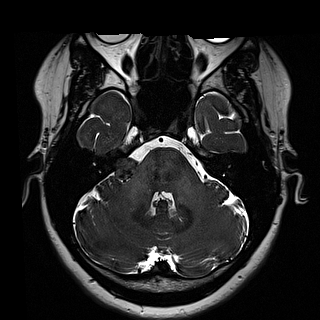
Axial 3 T MRI through the temporal bones and posterior fossa of a woman; standard radiological display.
Slice 16 of 28, heavily T2-weighted (1 mm spacing, numbered from below).
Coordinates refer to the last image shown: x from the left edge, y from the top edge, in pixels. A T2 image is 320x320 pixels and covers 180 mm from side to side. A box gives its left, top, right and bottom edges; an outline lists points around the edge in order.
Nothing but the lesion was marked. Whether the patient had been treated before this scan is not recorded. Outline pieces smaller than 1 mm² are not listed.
Right acoustic neuroma (vestibular schwannoma): box left=115, top=158, right=138, bottom=181. It measures 15 x 12 mm on this slice (longest diameter and the width at right angles to it). It is darker than the cerebrospinal fluid.
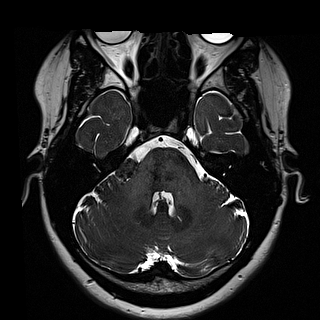
1 mm higher: slice 17/28.
The tumor on this image: box left=116, top=159, right=136, bottom=180. It measures 13 x 9.8 mm on this slice (longest diameter and the width at right angles to it). Its signal is lower than that of CSF on this sequence.
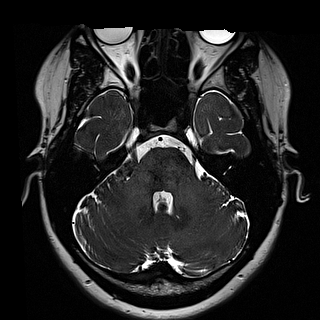
1 mm higher: slice 18/28.
The tumor on this image: box left=117, top=160, right=136, bottom=179. It measures 13 x 7.8 mm on this slice (longest diameter and the width at right angles to it). It is darker than the cerebrospinal fluid.
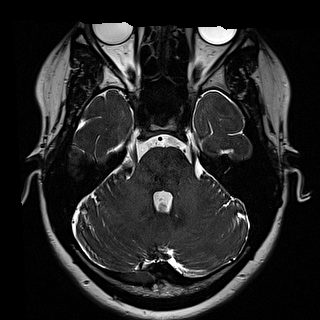
1 mm higher: slice 19/28.
The tumor on this image: box left=118, top=161, right=133, bottom=180. It measures 12 x 7.4 mm on this slice (longest diameter and the width at right angles to it). It is darker than the cerebrospinal fluid.
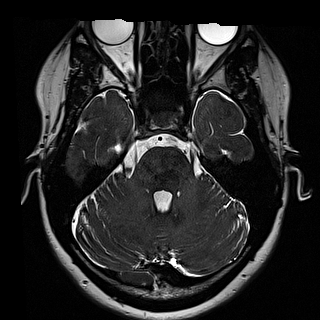
1 mm higher: slice 20/28.
The tumor on this image: 2 parts, box left=125, top=167, right=133, bottom=175; box left=116, top=173, right=124, bottom=179. The tumor's outline ends on this slice.
These levels pass through the upper part of a right acoustic neuroma (vestibular schwannoma) that spans 12 mm from bottom to top.